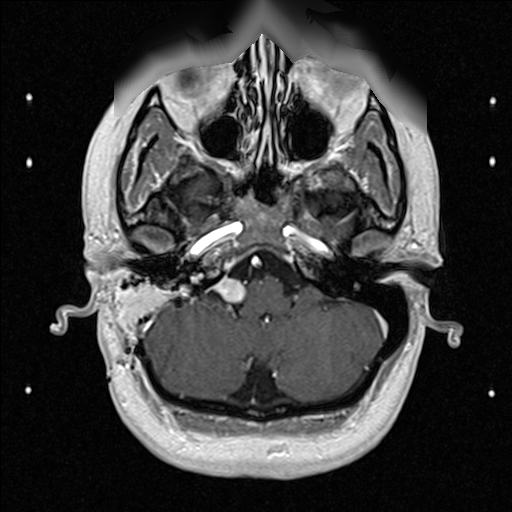
Stereotactic planning MRI (1.5 T), axial, 43-year-old female patient. Standard radiological display.
Slice 34 of 120, contrast-enhanced T1-weighted (1.5 mm spacing, numbered from below).
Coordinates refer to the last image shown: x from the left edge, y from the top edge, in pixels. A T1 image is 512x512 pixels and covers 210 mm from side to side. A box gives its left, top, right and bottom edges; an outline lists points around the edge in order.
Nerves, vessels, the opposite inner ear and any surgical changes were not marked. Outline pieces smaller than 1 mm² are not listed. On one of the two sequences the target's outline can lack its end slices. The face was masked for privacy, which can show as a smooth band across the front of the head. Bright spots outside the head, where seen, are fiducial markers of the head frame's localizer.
There is a right-sided vestibular schwannoma, 2 parts, outline [214,285], [223,279], [232,278], [239,280], [246,289], [246,295], [240,303], [236,303], [227,302], [224,300], [219,293], [213,290]; box {"left": 191, "top": 274, "right": 203, "bottom": 283}. It enhances strongly and fairly evenly.
This level passes through the lower part of the tumor, which is 24 mm tall in all.